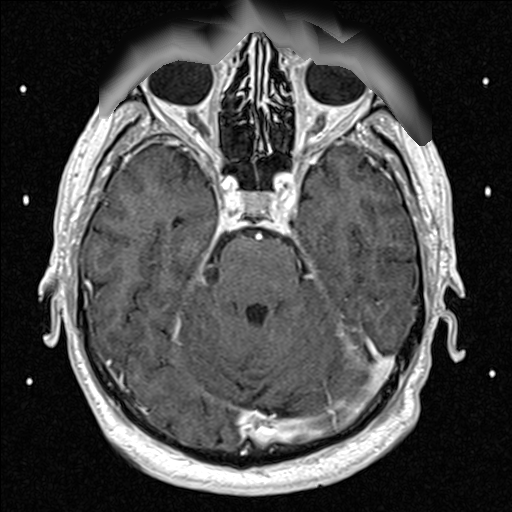
Stereotactic planning MRI (1.5 T), axial, 73-year-old man. Standard radiological display.
T1-weighted with contrast, slice 44 of 120 (counted upward, 1.5 mm apart).
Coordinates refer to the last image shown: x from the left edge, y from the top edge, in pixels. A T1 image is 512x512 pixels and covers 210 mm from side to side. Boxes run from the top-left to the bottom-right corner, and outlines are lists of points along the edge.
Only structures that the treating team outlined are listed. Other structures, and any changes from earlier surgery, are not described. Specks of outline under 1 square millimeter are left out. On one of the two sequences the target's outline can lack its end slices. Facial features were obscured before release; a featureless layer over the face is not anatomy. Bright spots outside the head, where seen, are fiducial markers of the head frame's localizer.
There is a right-sided vestibular schwannoma, box {"x1": 201, "y1": 264, "x2": 220, "y2": 286}. On this slice it is 9.9 mm along its longest axis and 8.8 mm across. It is largely non-enhancing inside, a cystic-looking pattern.
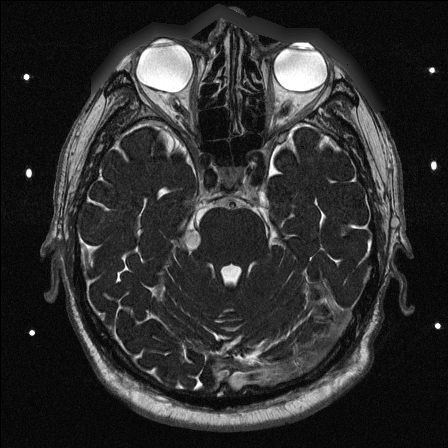
Nearly the same level, CISS, slice 33/80.
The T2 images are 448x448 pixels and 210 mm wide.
The tumor on this image: box {"x1": 181, "y1": 230, "x2": 200, "y2": 250}. On this slice it is 10 mm along its longest axis and 9.4 mm across.
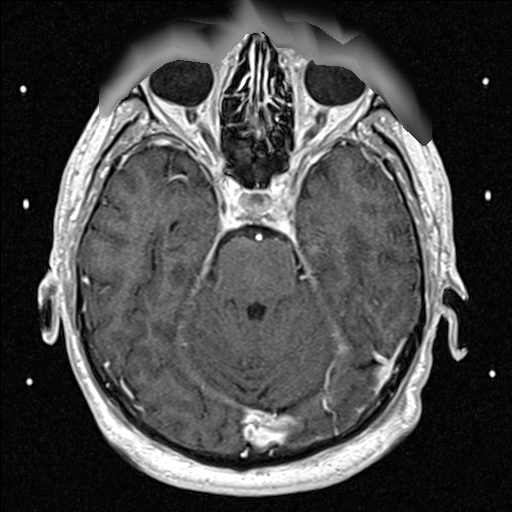
Next slice up, T1-weighted with contrast (45 of 120).
The tumor on this image: box {"x1": 208, "y1": 269, "x2": 218, "y2": 284}. On this slice it is 6.2 mm along its longest axis and 4.5 mm across. The tumor's outline ends on this slice.
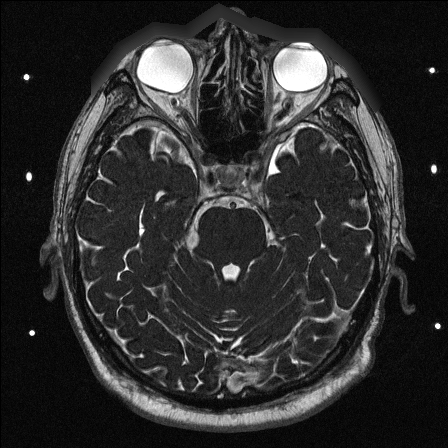
Nearly the same level, CISS, slice 34/80.
The tumor on this image: box {"x1": 187, "y1": 233, "x2": 198, "y2": 248}. On this slice it is 7 mm along its longest axis and 5.4 mm across.
These levels pass through the upper part of the tumor, which is 20 mm tall in all.